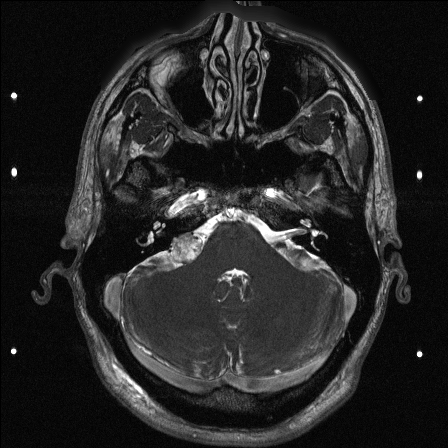
MRI through the posterior fossa, axial plane, 1.5 T. 44-year-old man; planning study for stereotactic radiosurgery. Anterior is up and the patient's left is on the viewer's right.
Slice 14 of 80, CISS (1.5 mm spacing, numbered from below).
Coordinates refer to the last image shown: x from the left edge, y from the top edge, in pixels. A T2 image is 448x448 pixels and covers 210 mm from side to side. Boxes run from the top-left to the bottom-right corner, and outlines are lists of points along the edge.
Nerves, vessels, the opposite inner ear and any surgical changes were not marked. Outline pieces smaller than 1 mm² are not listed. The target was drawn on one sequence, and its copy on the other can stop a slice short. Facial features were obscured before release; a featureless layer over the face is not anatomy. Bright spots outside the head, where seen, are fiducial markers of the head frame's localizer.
Vestibular schwannoma on the right, outline (202 243), (199 254), (191 261), (187 262), (180 263), (175 261), (172 254), (173 244), (174 240), (179 236), (184 234), (193 234), (199 238). On this slice it is 16 mm along its longest axis and 13 mm across.
The right cochlea: 3 parts, box {"x1": 153, "y1": 221, "x2": 161, "y2": 229}; box {"x1": 162, "y1": 223, "x2": 165, "y2": 228}; box {"x1": 156, "y1": 230, "x2": 161, "y2": 234}.
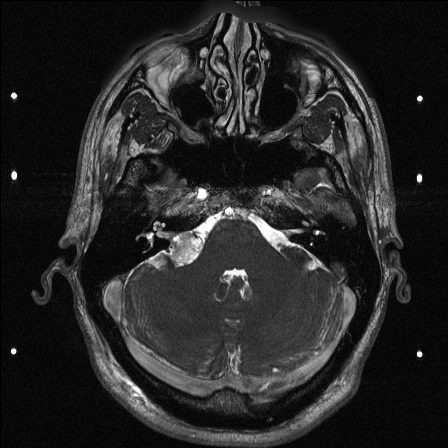
Slice 15 of 80, CISS.
The tumor on this image: outline (199 256), (188 264), (178 263), (174 261), (170 247), (172 235), (174 233), (190 233), (201 239), (203 245). On this slice it is 16 mm along its longest axis and 16 mm across.
The right cochlea: box {"x1": 153, "y1": 221, "x2": 165, "y2": 231}.
These levels pass through the middle part of a right vestibular schwannoma that spans 20 mm from bottom to top.
The shortest distance from the tumor to the cochlea, over all slices, is 3.7 mm.